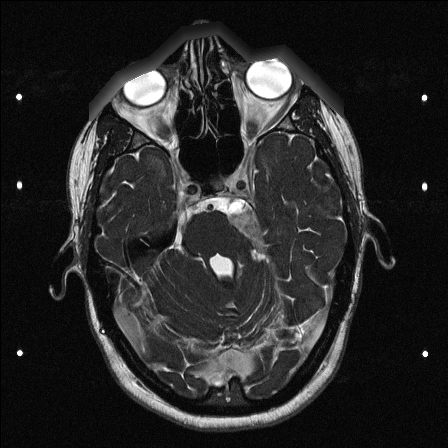
Axial MRI of the head at 1.5 T in a 27-year-old woman, acquired for Gamma Knife radiosurgery planning. The patient's right is on the left of the image.
CISS, slice 34 of 80 (counted upward, 1.5 mm apart).
FINDINGS:
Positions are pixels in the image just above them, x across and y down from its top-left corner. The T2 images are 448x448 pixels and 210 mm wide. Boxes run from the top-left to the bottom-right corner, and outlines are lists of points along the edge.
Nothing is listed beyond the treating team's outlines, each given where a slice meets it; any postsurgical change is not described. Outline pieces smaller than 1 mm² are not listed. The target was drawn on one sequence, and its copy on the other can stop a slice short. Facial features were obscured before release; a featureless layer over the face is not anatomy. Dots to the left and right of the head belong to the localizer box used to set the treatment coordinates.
Vestibular schwannoma on the left, outline (264, 253), (258, 252), (250, 237), (229, 220), (229, 218), (231, 215), (237, 213), (250, 213), (252, 214), (263, 240), (265, 248). On this slice it is 24 mm along its longest axis and 10 mm across. Its signal is lower than that of CSF on this sequence.
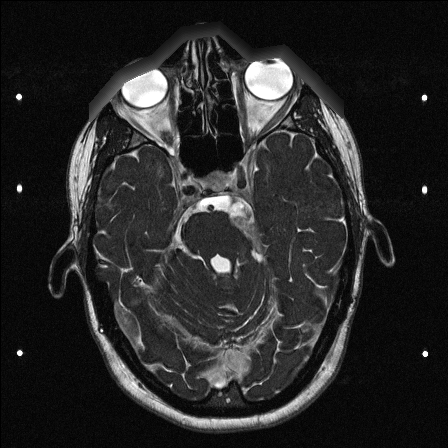
CISS, one slice higher (35/80).
The tumor on this image: 2 parts, outline (261, 251), (257, 251), (252, 239), (245, 228), (251, 222), (257, 229), (263, 245), (263, 249); box [232, 216, 250, 228]. It is darker than the cerebrospinal fluid.
Impression:
These levels pass through the upper part of the tumor, which is 22 mm tall in all.